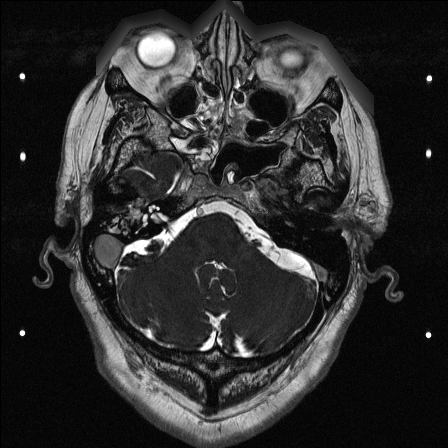
Stereotactic planning MRI (1.5 T), axial, 69-year-old man. Standard radiological display.
Thin-slice T2-weighted CISS, slice 32 of 80 (counted upward, 1.5 mm apart).
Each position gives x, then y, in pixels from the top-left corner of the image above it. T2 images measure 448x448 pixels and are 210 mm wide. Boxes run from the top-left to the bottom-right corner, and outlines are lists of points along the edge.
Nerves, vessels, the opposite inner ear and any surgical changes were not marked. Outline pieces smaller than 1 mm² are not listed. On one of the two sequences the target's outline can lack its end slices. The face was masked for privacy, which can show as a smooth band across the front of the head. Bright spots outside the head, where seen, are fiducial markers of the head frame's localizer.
Cochlea on the left, box {"left": 285, "top": 221, "right": 291, "bottom": 226}.
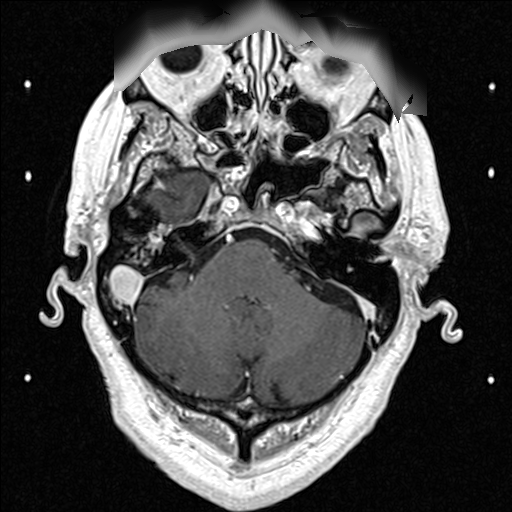
Post-gadolinium T1-weighted image at about the same level (slice 34 of 120).
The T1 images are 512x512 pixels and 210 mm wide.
Cochlea on the left, box {"left": 327, "top": 250, "right": 335, "bottom": 255}.
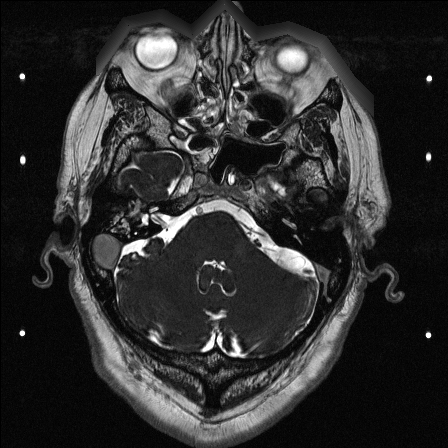
Thin-slice T2-weighted CISS, one slice higher (33/80).
Cochlea on the left, box {"left": 282, "top": 218, "right": 297, "bottom": 230}.
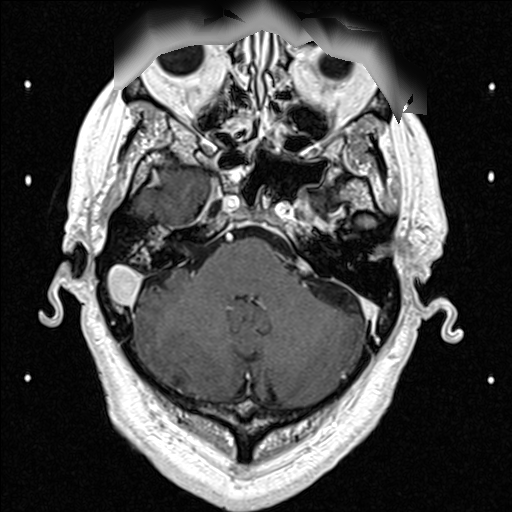
Post-gadolinium T1-weighted image at about the same level (slice 35 of 120).
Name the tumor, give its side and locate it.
Left vestibular schwannoma: box {"left": 296, "top": 260, "right": 308, "bottom": 273}. On this slice it is 6.4 mm along its longest axis and 4 mm across. It is bright after contrast. The tumor's outline begins on this slice and continues upward.
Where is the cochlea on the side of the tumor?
Cochlea on the left, box {"left": 324, "top": 246, "right": 341, "bottom": 259}.
These levels pass through the lower part of the tumor, which is 10 mm tall in all.
At its closest, the tumor reaches to within a millimeter of the cochlea.